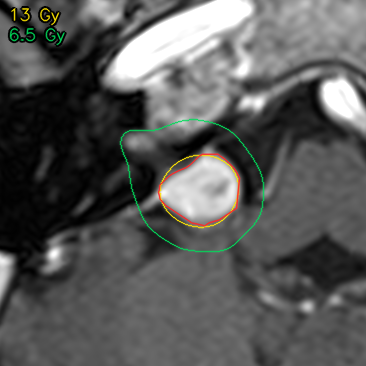
Gamma Knife treatment plan for a 57-year-old woman, shown on enlarged axial MRI (50 mm across). The patient's right is on the left of the image.
T1-weighted with contrast, lower part of the target.
FINDINGS:
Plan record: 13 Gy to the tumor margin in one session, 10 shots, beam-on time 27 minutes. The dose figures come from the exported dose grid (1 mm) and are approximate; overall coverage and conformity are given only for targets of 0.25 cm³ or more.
A right vestibular schwannoma is outlined in red. The prescription dose of 13 Gy is drawn in yellow and the 6.5 Gy isodose in green. The prescription line covers about 97% of the target on this slice.
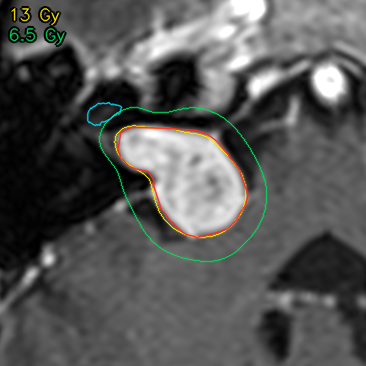
Level of the largest cross-section, T1-weighted with contrast.
The cyan line outlines the right cochlea. The prescription line covers about 98% of the target on this slice.
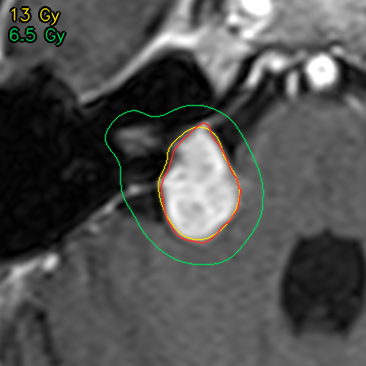
Upper level, T1-weighted with contrast.
The prescription line covers about 97% of the target on this slice.
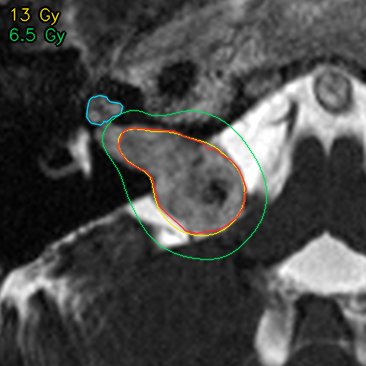
CISS, level of the cochlea.
Here practically all of the target lies within the prescription isodose. On this slice the 6.5 Gy line does not reach the cochlea.
IMPRESSION:
The 13 Gy line is the 50% isodose (maximum about 26 Gy). It encloses 1.3 cm³ and covers about 94% of the 1.3 cm³ target, with selectivity near 0.93, a Paddick index near 0.88 and a gradient index near 3.0.
Whole-cochlea dose: mean ~4.1 Gy, maximum ~6.7 Gy.